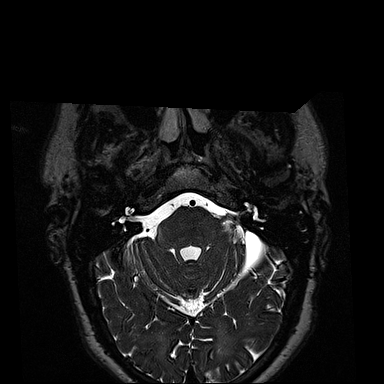
Routine MRI of the internal auditory meatuses and cerebellopontine angles, axial plane, 3 T, man. The patient's left is on the viewer's right.
High-resolution T2-weighted (SPACE) image, slice 23/56 from the bottom; slice spacing 0.6 mm.
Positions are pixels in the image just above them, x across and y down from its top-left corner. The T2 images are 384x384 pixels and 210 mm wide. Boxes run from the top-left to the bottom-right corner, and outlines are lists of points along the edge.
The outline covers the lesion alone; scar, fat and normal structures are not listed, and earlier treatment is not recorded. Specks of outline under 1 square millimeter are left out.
On the patient's left side there is an acoustic neuroma (vestibular schwannoma): outline [221,217], [220,220], [232,220], [233,221], [232,223], [230,223], [230,229], [232,231], [234,231], [236,229], [236,227], [240,225], [240,217], [234,217], [231,214], [226,214], [223,217]. Longest in-plane diameter 12 mm, perpendicular width 8.6 mm. It is darker than the cerebrospinal fluid.
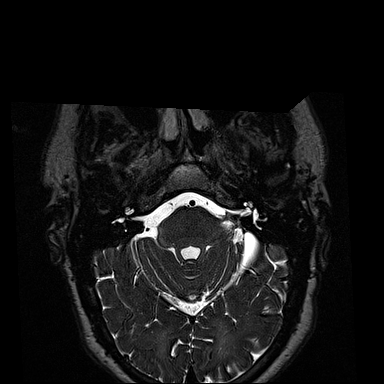
Slice 25 of 56, 1.1 mm higher.
The tumor on this image: outline [223,215], [222,221], [227,221], [230,219], [234,222], [234,226], [232,227], [232,230], [240,228], [241,216], [240,217], [239,216], [232,216], [229,212], [227,212], [226,215]. Longest in-plane diameter 12 mm, perpendicular width 9 mm.
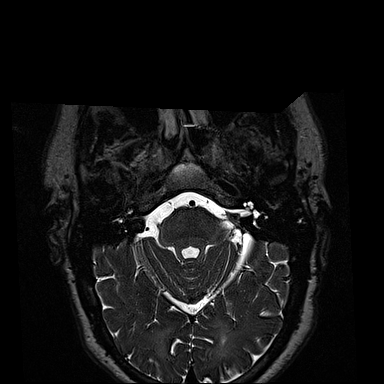
Slice 27 of 56, 1.1 mm higher.
The tumor on this image: box {"left": 228, "top": 213, "right": 240, "bottom": 225}. Longest in-plane diameter 8.8 mm, perpendicular width 6.5 mm. Compared with the bright fluid it appears gray.
These levels pass through the upper part of the tumor, which is 14 mm tall in all.